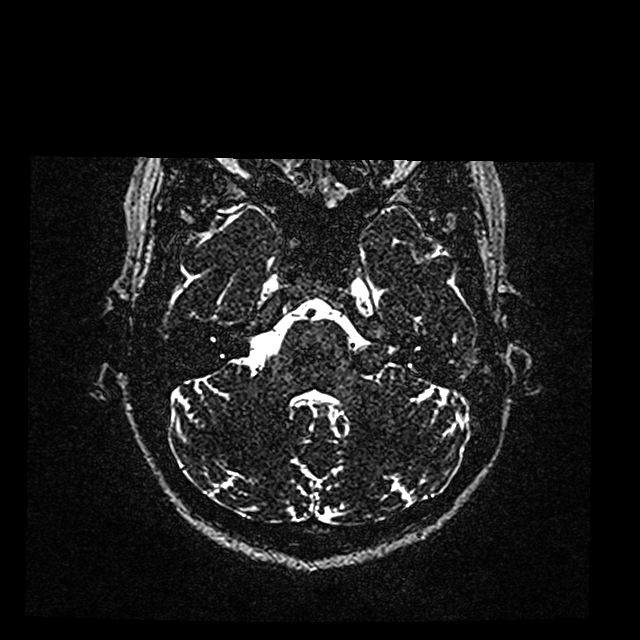
Axial MRI of the internal auditory canals at 1.5 T in a woman, from routine clinical care. The patient's right is on the left of the image.
Slice 43 of 72, heavily T2-weighted (0.6 mm spacing, numbered from below).
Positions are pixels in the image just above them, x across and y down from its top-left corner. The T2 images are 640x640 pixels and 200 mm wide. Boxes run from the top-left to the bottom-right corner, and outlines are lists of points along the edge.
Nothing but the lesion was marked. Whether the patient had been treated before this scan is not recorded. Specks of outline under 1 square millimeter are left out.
On the patient's left side there is a vestibular schwannoma: box (x1=351 y1=345 x2=390 y2=374). It measures 13 x 10 mm on this slice (longest diameter and the width at right angles to it). Compared with the bright fluid it appears gray.
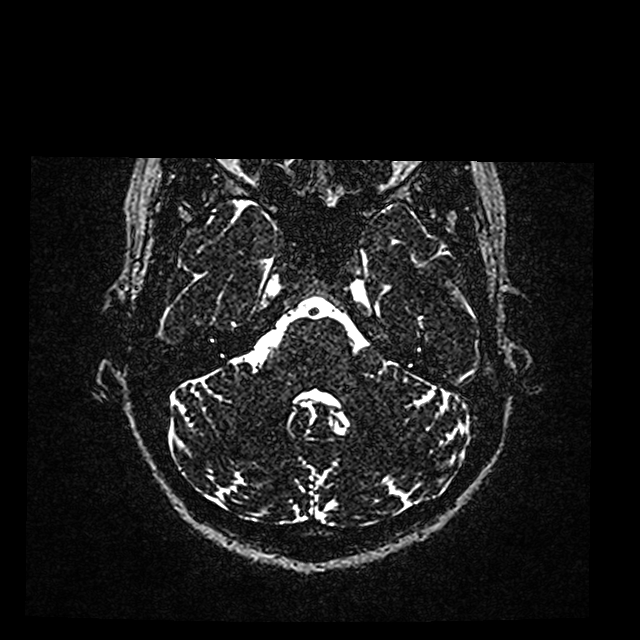
Slice 45 of 72.
Schwannoma, box (x1=355 y1=347 x2=382 y2=375). It measures 9.2 x 8.9 mm on this slice (longest diameter and the width at right angles to it).
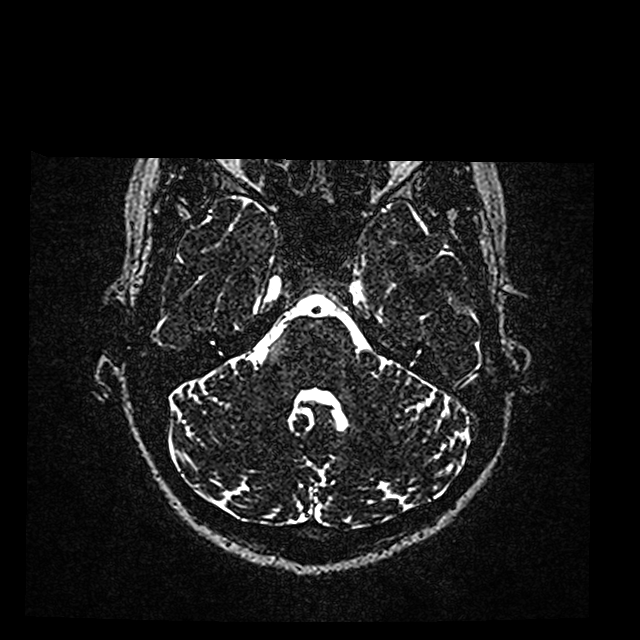
Slice 47 of 72.
Schwannoma, box (x1=359 y1=352 x2=379 y2=372). It measures 7.5 x 7.1 mm on this slice (longest diameter and the width at right angles to it).
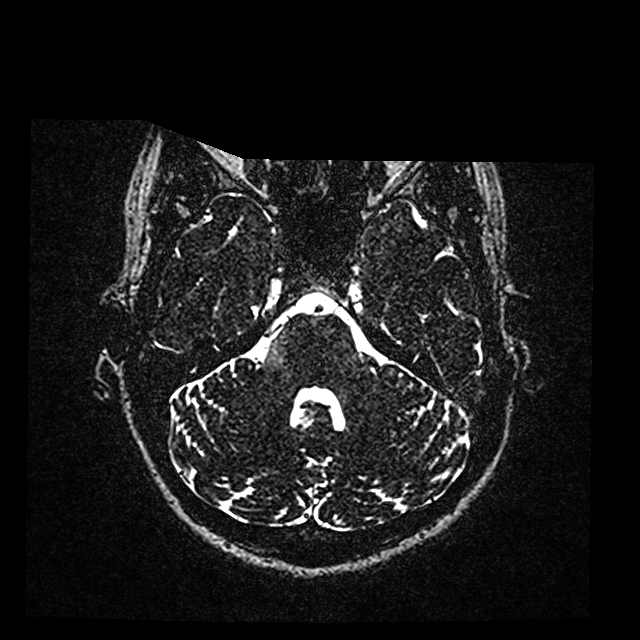
Slice 49 of 72.
Schwannoma, box (x1=364 y1=356 x2=376 y2=367). It measures 4.6 x 3.8 mm on this slice (longest diameter and the width at right angles to it). The tumor's outline ends on this slice.
These levels pass through the upper part of the tumor, which is 9 mm tall in all.